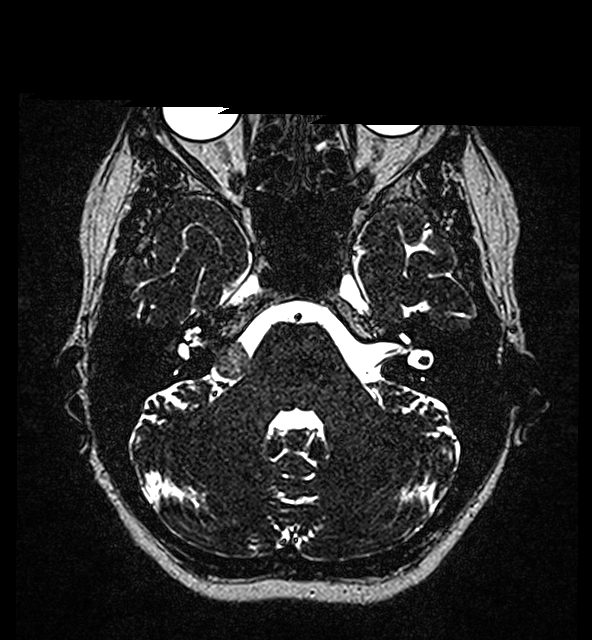
Routine MRI of the internal auditory meatuses and cerebellopontine angles, axial plane, 1.5 T, woman. The patient's left is on the viewer's right.
High-resolution T2-weighted (SPACE), slice 34 of 72 (counted upward, 0.6 mm apart).
Findings:
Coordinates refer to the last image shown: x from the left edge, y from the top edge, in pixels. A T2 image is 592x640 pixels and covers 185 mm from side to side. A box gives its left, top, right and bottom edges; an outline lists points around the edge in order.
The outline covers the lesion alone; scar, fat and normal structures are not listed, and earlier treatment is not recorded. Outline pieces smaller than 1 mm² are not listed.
There is a right-sided vestibular schwannoma, box (x1=200 y1=340 x2=247 y2=378). Longest in-plane diameter 16 mm, perpendicular width 12 mm. Compared with the bright fluid it appears gray.
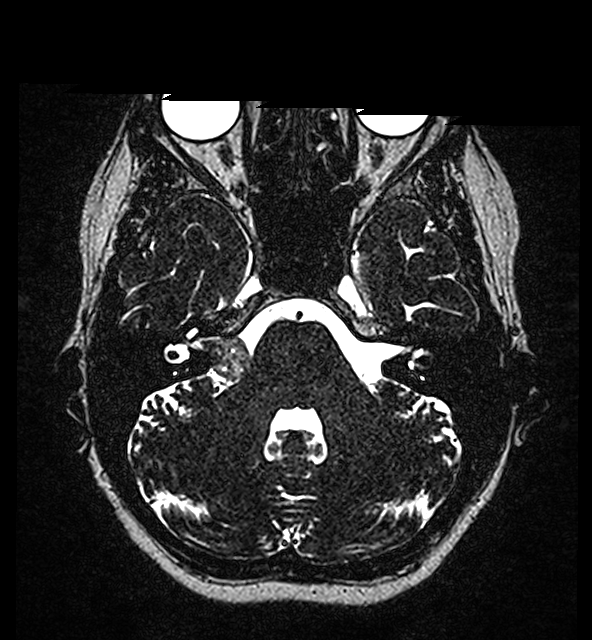
1.2 mm higher: slice 36/72.
Tumor: box (x1=202 y1=338 x2=249 y2=380). Longest in-plane diameter 17 mm, perpendicular width 13 mm.
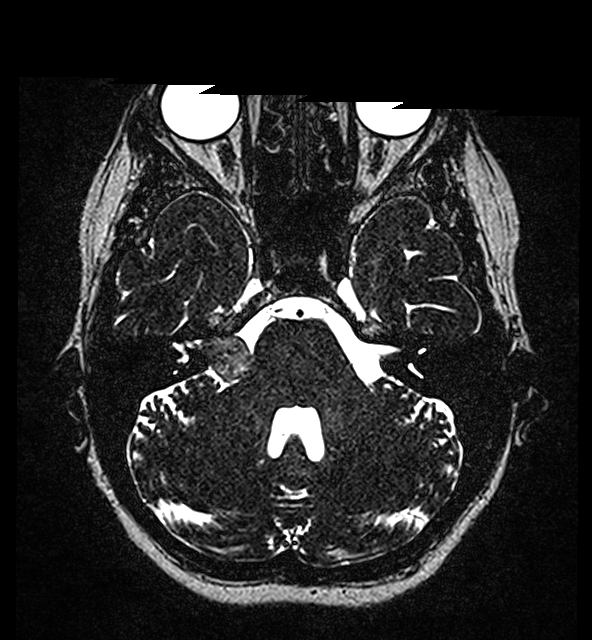
1.2 mm higher: slice 38/72.
Tumor: box (x1=202 y1=336 x2=252 y2=380). Longest in-plane diameter 17 mm, perpendicular width 14 mm. It is darker than the cerebrospinal fluid.
IMPRESSION:
These levels pass through the lower part of the tumor, which is 13 mm tall in all.